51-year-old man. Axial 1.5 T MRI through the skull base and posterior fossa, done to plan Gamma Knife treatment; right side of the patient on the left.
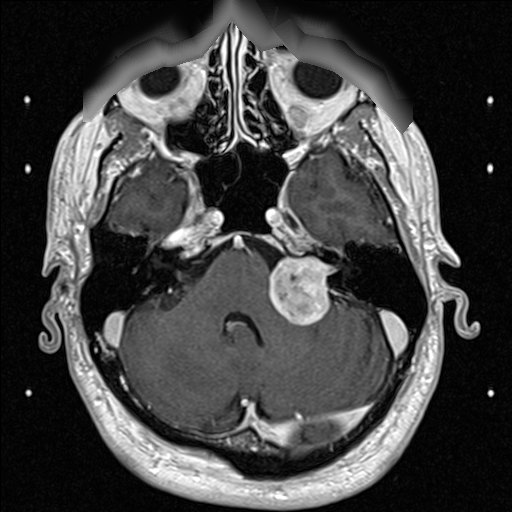
Slice 37 of 120, contrast-enhanced T1-weighted (1.5 mm spacing, numbered from below).
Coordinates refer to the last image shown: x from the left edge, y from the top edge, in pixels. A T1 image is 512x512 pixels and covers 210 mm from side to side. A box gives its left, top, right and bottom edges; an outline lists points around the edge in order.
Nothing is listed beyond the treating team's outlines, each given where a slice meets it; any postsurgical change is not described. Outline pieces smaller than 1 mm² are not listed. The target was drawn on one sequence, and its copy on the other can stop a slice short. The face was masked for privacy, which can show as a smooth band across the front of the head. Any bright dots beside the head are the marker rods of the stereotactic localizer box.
Vestibular schwannoma on the left, box {"x1": 269, "y1": 257, "x2": 336, "y2": 326}. Longest in-plane diameter 30 mm, perpendicular width 29 mm. The lesion enhances.
This level passes through the middle part of the tumor, which is 26 mm tall in all.